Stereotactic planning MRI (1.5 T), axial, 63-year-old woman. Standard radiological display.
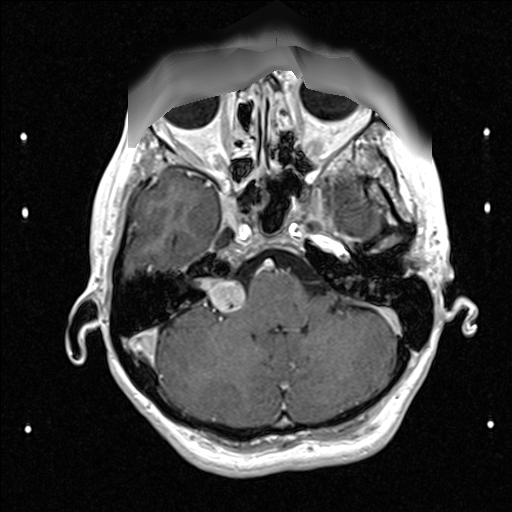
Contrast-enhanced T1-weighted 3D gradient-echo, slice 38 of 120 (counted upward, 1.5 mm apart).
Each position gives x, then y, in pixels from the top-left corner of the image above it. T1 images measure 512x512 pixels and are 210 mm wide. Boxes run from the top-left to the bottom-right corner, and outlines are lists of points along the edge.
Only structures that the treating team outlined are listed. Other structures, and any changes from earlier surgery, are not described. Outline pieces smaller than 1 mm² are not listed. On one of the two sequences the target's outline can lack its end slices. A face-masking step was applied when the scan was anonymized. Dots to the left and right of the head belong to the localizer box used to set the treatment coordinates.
There is a right-sided acoustic neuroma (vestibular schwannoma), outline (201,285), (207,279), (235,281), (241,285), (244,291), (245,305), (241,309), (234,312), (222,312), (214,306), (207,291), (200,288). On this slice it is 20 mm along its longest axis and 14 mm across. It enhances and is brighter than brain.
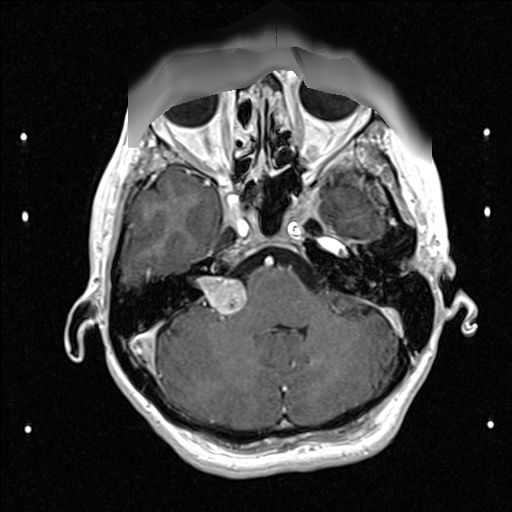
Next slice up, contrast-enhanced T1-weighted 3D gradient-echo (39 of 120).
Tumor: outline (245,304), (240,311), (231,315), (226,315), (217,311), (211,306), (205,297), (197,279), (204,276), (222,277), (238,281), (242,283), (246,292). On this slice it is 22 mm along its longest axis and 15 mm across.
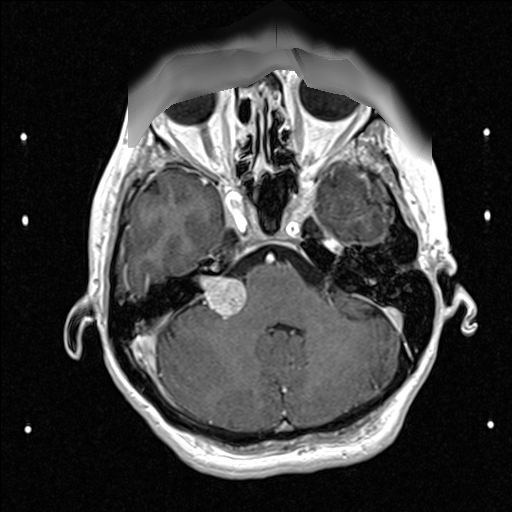
Next slice up, contrast-enhanced T1-weighted 3D gradient-echo (40 of 120).
Tumor: outline (239,312), (230,317), (225,316), (215,310), (205,299), (205,290), (200,283), (201,276), (222,277), (241,282), (247,291), (247,299). On this slice it is 21 mm along its longest axis and 16 mm across. The lesion enhances fairly homogeneously.
Largest axial size 22 x 15 mm, craniocaudal extent 18 mm, volume 2.2 cm³ (from the T1 outlines on all slices).